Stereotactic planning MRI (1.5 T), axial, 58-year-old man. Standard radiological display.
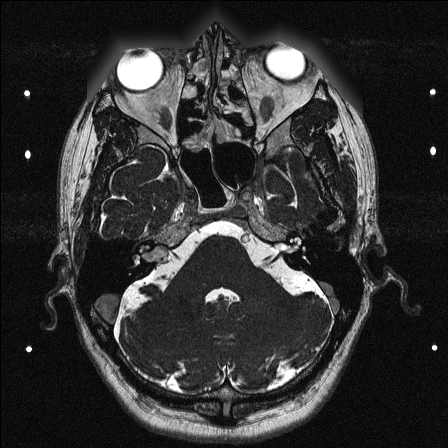
High-resolution T2-weighted (CISS), slice 34 of 80 (counted upward, 1 mm apart).
FINDINGS:
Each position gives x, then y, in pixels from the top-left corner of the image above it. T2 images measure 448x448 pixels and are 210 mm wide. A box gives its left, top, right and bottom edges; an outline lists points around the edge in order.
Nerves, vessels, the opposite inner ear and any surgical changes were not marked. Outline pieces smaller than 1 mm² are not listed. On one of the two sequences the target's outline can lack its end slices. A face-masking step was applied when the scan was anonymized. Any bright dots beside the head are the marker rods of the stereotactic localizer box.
Vestibular schwannoma on the right, outline (148,253), (156,246), (164,246), (168,251), (168,260), (165,263), (158,264), (155,261), (152,261), (149,259). On this slice it is 9.9 mm along its longest axis and 8.9 mm across. Compared with the bright fluid it appears gray.
The right cochlea: box (x1=139 y1=245 x2=151 y2=253).
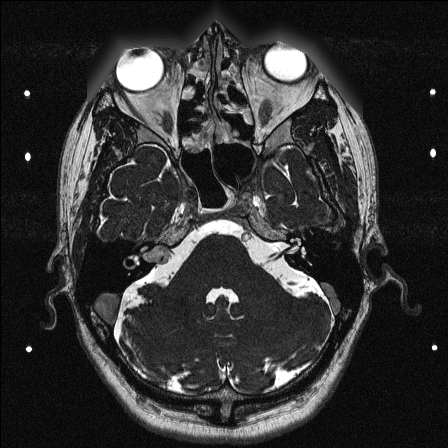
Next slice up, high-resolution T2-weighted (CISS) (35 of 80).
The tumor on this image: outline (144,255), (155,246), (159,245), (168,248), (170,254), (168,261), (162,264), (149,260). On this slice it is 12 mm along its longest axis and 9.2 mm across. It is darker than the cerebrospinal fluid.
The right cochlea: box (x1=140 y1=246 x2=149 y2=253).
IMPRESSION:
These levels pass through the middle part of a right vestibular schwannoma that spans 8 mm from bottom to top.
Over all slices, the tumor's outline comes within 1 mm of the cochlea's.